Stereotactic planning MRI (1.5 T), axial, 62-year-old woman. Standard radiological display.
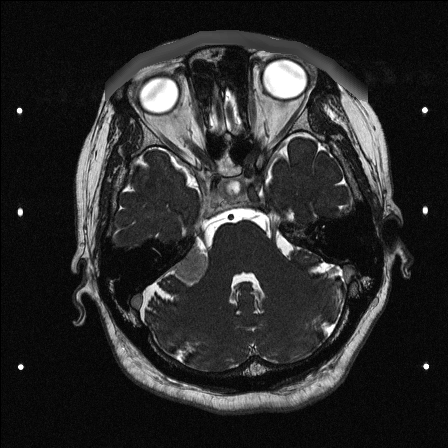
Slice 37 of 80, high-resolution T2-weighted (CISS) (1.5 mm spacing, numbered from below).
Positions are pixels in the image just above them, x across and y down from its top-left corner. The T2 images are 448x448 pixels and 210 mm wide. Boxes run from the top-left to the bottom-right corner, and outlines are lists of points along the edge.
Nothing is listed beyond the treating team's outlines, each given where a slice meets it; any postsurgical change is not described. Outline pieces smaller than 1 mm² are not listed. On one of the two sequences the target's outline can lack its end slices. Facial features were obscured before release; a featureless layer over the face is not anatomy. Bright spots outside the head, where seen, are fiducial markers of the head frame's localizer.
Right vestibular schwannoma: outline (202 251), (207 259), (207 266), (203 276), (200 279), (194 281), (183 279), (177 273), (177 268), (180 263), (184 259), (187 254), (192 249), (200 249). It measures 16 x 13 mm on this slice (longest diameter and the width at right angles to it). Compared with the bright fluid it appears gray.
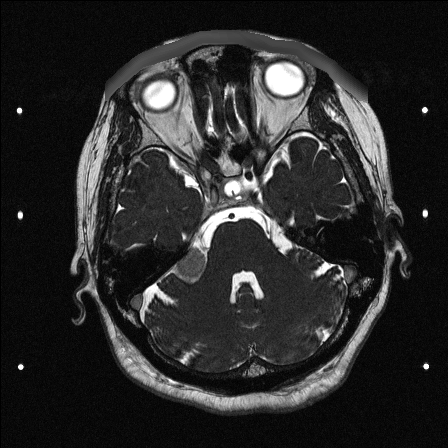
Next slice up, high-resolution T2-weighted (CISS) (38 of 80).
Tumor: outline (205 261), (205 266), (199 276), (192 278), (189 278), (183 277), (179 272), (179 266), (182 259), (185 255), (192 250), (199 252), (203 256). It measures 14 x 11 mm on this slice (longest diameter and the width at right angles to it).
These levels pass through the upper part of a right vestibular schwannoma that spans 21 mm from bottom to top.